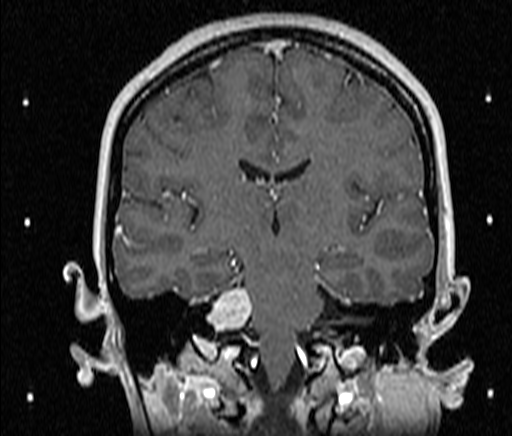
Coronal reformats of a 1.5 T MRI of the head in a 45-year-old woman, acquired in the axial plane for Gamma Knife radiosurgery planning. The head is up and the patient's right is on the left of the image.
Coronal view 1/3 (anterior first), contrast-enhanced T1-weighted.
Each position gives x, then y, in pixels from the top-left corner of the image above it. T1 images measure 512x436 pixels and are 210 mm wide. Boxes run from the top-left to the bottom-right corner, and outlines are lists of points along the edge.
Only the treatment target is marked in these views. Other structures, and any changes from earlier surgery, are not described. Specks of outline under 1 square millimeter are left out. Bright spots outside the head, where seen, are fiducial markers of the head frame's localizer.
On the patient's right side there is a vestibular schwannoma (acoustic neuroma): box left=207, top=288, right=252, bottom=329. It measures 18 mm from side to side and 17 mm from top to bottom in this plane. Enhancement is strong and mostly uniform.
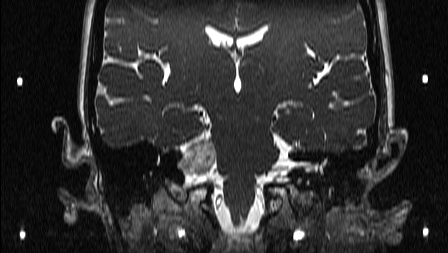
The same plane, CISS.
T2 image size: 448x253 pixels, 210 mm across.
Schwannoma, box left=177, top=138, right=217, bottom=174. It measures 19 mm from side to side and 17 mm from top to bottom in this plane. It is darker than the cerebrospinal fluid.
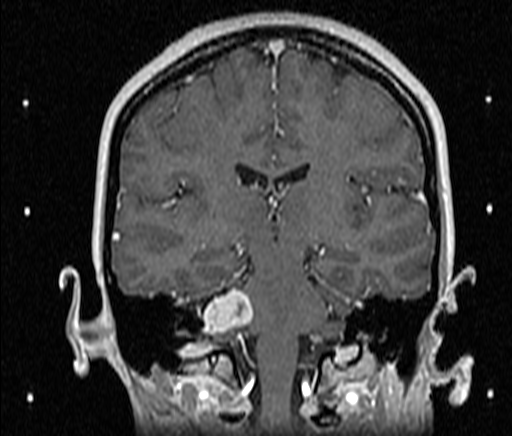
Coronal view 2/3 (anterior first), contrast-enhanced T1-weighted.
Schwannoma, box left=204, top=291, right=254, bottom=335. It measures 21 mm from side to side and 18 mm from top to bottom in this plane. It enhances and is brighter than brain.
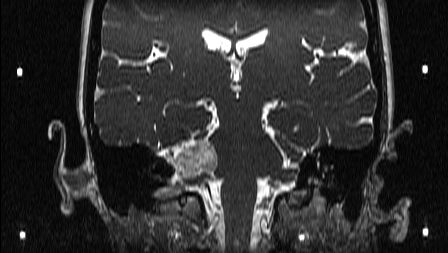
The same plane, CISS.
Schwannoma, box left=175, top=141, right=218, bottom=180. It measures 20 mm from side to side and 18 mm from top to bottom in this plane.
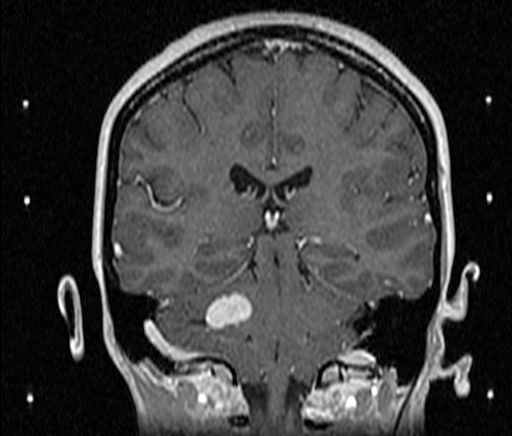
Coronal view 3/3 (anterior first), contrast-enhanced T1-weighted.
Schwannoma, box left=205, top=295, right=252, bottom=329. It measures 19 mm from side to side and 14 mm from top to bottom in this plane.
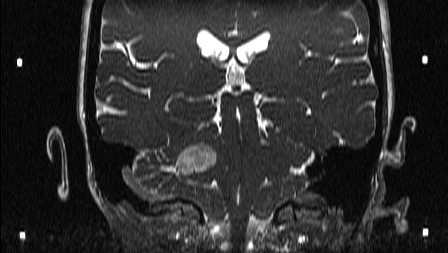
The same plane, CISS.
Schwannoma, box left=176, top=145, right=217, bottom=174. It measures 19 mm from side to side and 14 mm from top to bottom in this plane.
Overall extent on T1: 27 mm transverse, 20 mm anteroposterior, 20 mm craniocaudal. Volume 3.8 cm³.